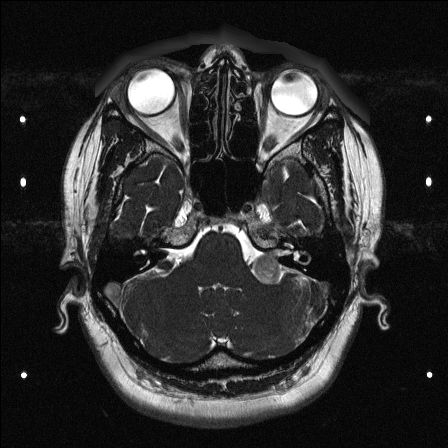
MRI through the posterior fossa, axial plane, 1.5 T. 52-year-old female patient; planning study for stereotactic radiosurgery. Anterior is up and the patient's left is on the viewer's right.
Thin-slice T2-weighted CISS image, slice 29/80 from the bottom; slice spacing 1.5 mm.
FINDINGS:
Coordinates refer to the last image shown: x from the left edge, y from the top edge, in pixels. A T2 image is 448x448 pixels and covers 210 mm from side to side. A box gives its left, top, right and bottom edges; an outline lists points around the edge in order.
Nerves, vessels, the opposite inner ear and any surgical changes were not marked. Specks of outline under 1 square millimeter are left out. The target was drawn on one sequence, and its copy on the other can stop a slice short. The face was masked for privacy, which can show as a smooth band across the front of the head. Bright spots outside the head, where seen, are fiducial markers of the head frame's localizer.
There is a left-sided vestibular schwannoma, outline [276, 282], [271, 284], [262, 283], [253, 275], [254, 266], [256, 260], [263, 253], [271, 251], [275, 252], [277, 256], [276, 259], [280, 264], [280, 275]. Longest in-plane diameter 16 mm, perpendicular width 13 mm. It is darker than the cerebrospinal fluid.
Cochlea on the left, box left=284, top=242, right=294, bottom=249.
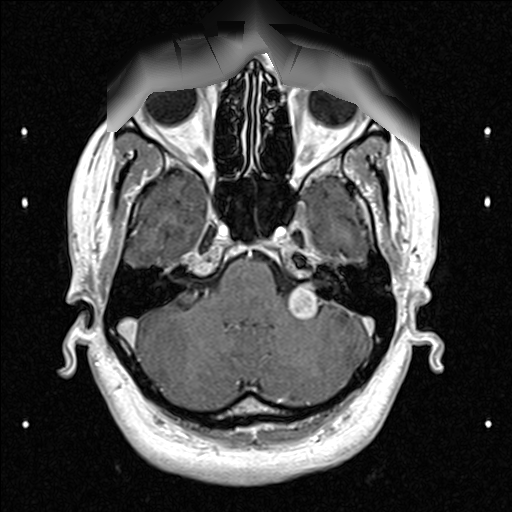
Post-gadolinium T1-weighted image at about the same level (slice 36 of 120).
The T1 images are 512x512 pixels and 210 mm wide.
Schwannoma, outline [311, 284], [314, 288], [314, 290], [312, 291], [317, 298], [317, 312], [313, 318], [307, 320], [298, 319], [288, 309], [290, 296], [293, 291], [299, 285], [307, 283]. Longest in-plane diameter 15 mm, perpendicular width 13 mm. Enhancement is strong and mostly uniform.
Cochlea on the left, box left=322, top=273, right=334, bottom=280.
Summary:
This level passes through the lower part of a left vestibular schwannoma that spans 20 mm from bottom to top.
At their closest over all slices, the outlines of the tumor and the cochlea are 4.5 mm apart.